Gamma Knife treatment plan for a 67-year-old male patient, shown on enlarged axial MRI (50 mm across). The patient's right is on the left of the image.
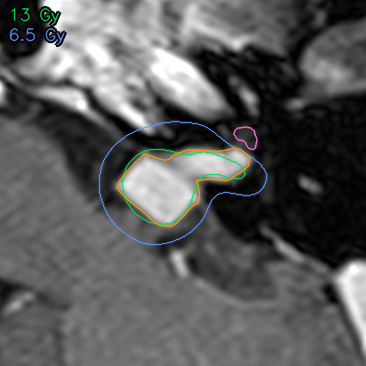
Lower level, contrast-enhanced T1-weighted 3D gradient-echo.
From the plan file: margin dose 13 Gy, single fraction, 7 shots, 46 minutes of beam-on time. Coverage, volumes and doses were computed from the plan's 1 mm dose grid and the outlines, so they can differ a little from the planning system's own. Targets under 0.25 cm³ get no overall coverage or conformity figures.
Orange: the target, a left vestibular schwannoma (acoustic neuroma). Green: the 13 Gy prescription isodose line. Blue: the 6.5 Gy line, half the prescription. The pink line outlines the left cochlea. On this slice about 88% of the target is inside the prescription isodose. The cochlea lies outside the 6.5 Gy line on this slice.
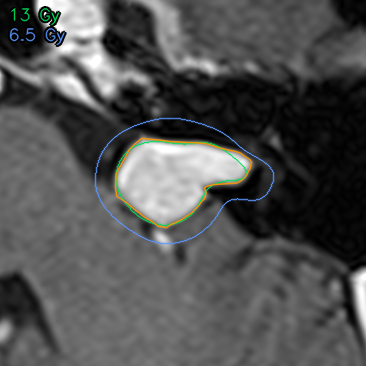
Contrast-enhanced T1-weighted 3D gradient-echo, largest cross-section of the target.
On this slice about 95% of the target is inside the prescription isodose.
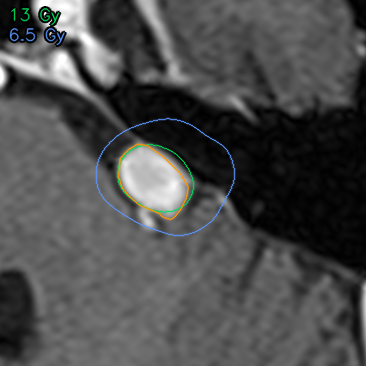
Upper level, contrast-enhanced T1-weighted 3D gradient-echo.
On this slice about 94% of the target is inside the prescription isodose.
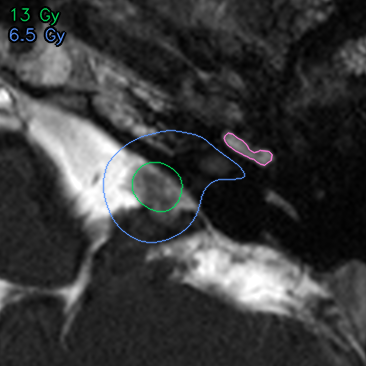
Cochlear level, high-resolution T2-weighted (CISS).
The cochlea lies outside the 6.5 Gy line on this slice.
Target 0.96 cm³; prescription isodose volume 0.99 cm³; coverage ~93%; selectivity ~0.90; Paddick conformity index ~0.84; gradient index ~3.0; maximum dose ~26 Gy (prescription at the 51% isodose).
Whole-cochlea dose: mean ~3 Gy, maximum ~6.5 Gy.